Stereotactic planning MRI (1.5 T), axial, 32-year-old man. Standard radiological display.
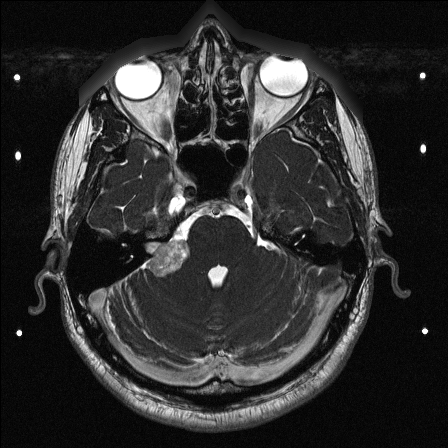
CISS image, slice 39/80 from the bottom; slice spacing 1.5 mm.
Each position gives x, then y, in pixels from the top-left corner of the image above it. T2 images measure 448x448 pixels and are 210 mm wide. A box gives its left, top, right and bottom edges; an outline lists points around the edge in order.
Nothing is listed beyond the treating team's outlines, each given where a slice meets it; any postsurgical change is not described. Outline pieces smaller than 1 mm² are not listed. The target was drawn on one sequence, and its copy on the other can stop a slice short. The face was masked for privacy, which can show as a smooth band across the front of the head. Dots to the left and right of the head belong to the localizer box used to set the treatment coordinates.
Vestibular schwannoma on the right, box left=150, top=240, right=190, bottom=277. It measures 21 x 13 mm on this slice (longest diameter and the width at right angles to it).
This level passes through the upper part of the tumor, which is 16 mm tall in all.